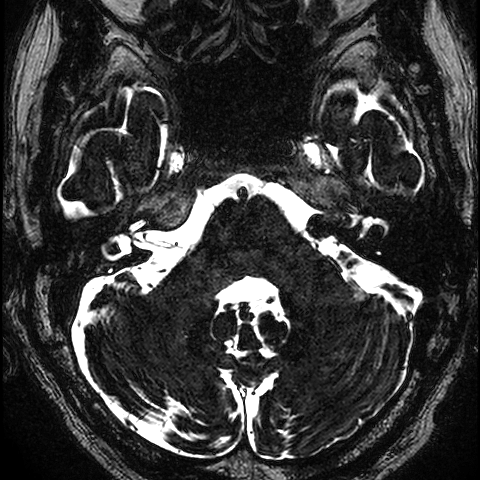
Routine MRI of the internal auditory meatuses and cerebellopontine angles, axial plane, 3 T, male patient. The patient's left is on the viewer's right.
Slice 25 of 40, T2-weighted 3D DRIVE (0.5 mm spacing, numbered from below).
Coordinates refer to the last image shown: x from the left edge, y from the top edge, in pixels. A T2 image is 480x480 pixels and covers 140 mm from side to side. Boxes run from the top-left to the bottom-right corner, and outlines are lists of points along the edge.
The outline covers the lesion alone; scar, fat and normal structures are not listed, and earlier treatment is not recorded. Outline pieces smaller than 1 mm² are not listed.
Left vestibular schwannoma (acoustic neuroma): outline (308 232), (313 238), (325 239), (330 233), (338 229), (348 228), (351 224), (350 217), (344 213), (313 214), (308 219). Longest in-plane diameter 13 mm, perpendicular width 7.9 mm. Its signal is lower than that of CSF on this sequence.
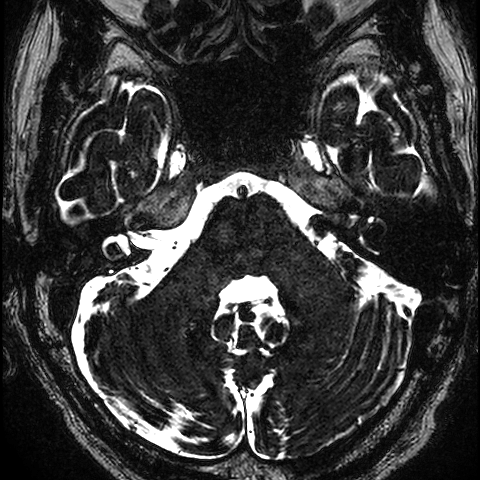
Slice 27 of 40.
Tumor: outline (311 218), (311 225), (313 227), (313 230), (320 237), (325 236), (332 229), (339 229), (341 227), (346 226), (349 223), (348 216), (344 214), (335 214), (335 215), (316 214). Longest in-plane diameter 11 mm, perpendicular width 7.5 mm.
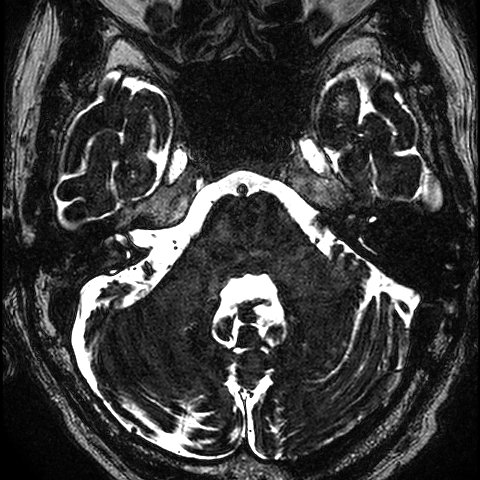
Slice 29 of 40.
Tumor: box {"x1": 312, "y1": 213, "x2": 328, "y2": 230}. Longest in-plane diameter 5.6 mm, perpendicular width 5.6 mm.
These levels pass through the upper part of a left vestibular schwannoma (acoustic neuroma) that spans 8 mm from bottom to top.